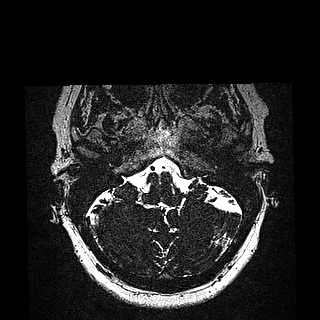
Axial 1.5 T MRI through the temporal bones and posterior fossa of a woman; standard radiological display.
High-resolution T2-weighted (SPACE), slice 21 of 64 (counted upward, 0.7 mm apart).
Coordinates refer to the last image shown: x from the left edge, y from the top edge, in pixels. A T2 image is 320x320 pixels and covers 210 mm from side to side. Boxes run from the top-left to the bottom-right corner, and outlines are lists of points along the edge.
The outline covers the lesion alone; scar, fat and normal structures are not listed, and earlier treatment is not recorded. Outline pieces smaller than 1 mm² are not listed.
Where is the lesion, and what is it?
On the patient's left side there is a vestibular schwannoma: box x1=189, y1=178, x2=199, y2=189. On this slice it is 9.6 mm along its longest axis and 3.4 mm across. This is the lowest slice with a tumor outline.
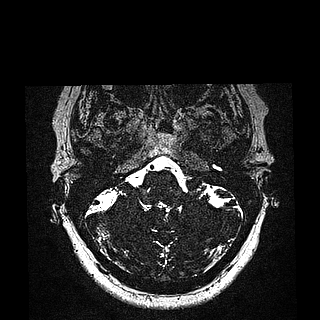
1.4 mm higher: slice 23/64.
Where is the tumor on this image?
Schwannoma, outline (x=204, y=176), (x=198, y=176), (x=198, y=177), (x=194, y=177), (x=192, y=179), (x=187, y=180), (x=186, y=185), (x=188, y=187), (x=188, y=190), (x=189, y=191), (x=194, y=191), (x=196, y=188), (x=198, y=188), (x=201, y=185), (x=201, y=183), (x=204, y=181). On this slice it is 14 mm along its longest axis and 8.6 mm across. Its signal is lower than that of CSF on this sequence.
These levels pass through the lower part of the tumor, which is 18 mm tall in all.